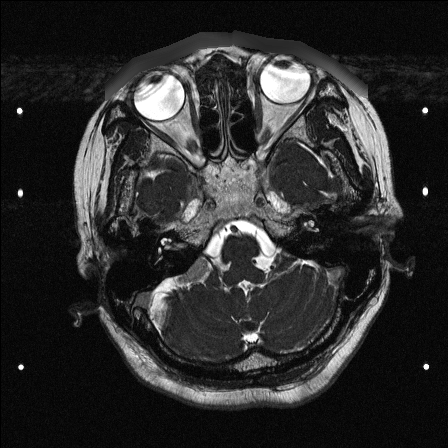
MRI through the posterior fossa, axial plane, 1.5 T. 62-year-old woman; planning study for stereotactic radiosurgery. Anterior is up and the patient's left is on the viewer's right.
Slice 31 of 80, thin-slice T2-weighted CISS (1.5 mm spacing, numbered from below).
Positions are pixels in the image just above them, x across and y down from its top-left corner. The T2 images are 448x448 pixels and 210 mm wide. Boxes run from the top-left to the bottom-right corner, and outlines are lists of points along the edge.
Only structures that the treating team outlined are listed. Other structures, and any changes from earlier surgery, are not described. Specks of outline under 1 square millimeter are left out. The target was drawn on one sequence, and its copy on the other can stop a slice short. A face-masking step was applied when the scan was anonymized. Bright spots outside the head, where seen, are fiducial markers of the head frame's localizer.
On the patient's right side there is a vestibular schwannoma: box left=177, top=256, right=208, bottom=285. Longest in-plane diameter 18 mm, perpendicular width 9.4 mm. It is darker than the cerebrospinal fluid.
The right cochlea: box left=161, top=238, right=172, bottom=245.
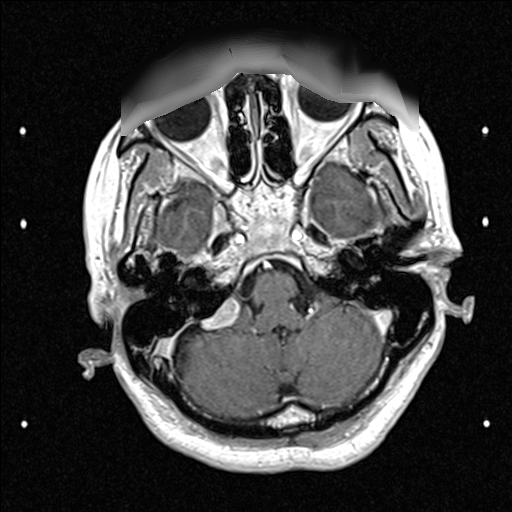
Nearly the same level, T1-weighted with contrast, slice 33/120.
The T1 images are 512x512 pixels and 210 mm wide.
Tumor: outline [205, 329], [203, 325], [203, 321], [210, 318], [223, 306], [229, 298], [233, 300], [237, 303], [237, 311], [232, 323], [229, 325], [215, 329]. Longest in-plane diameter 17 mm, perpendicular width 8.6 mm. It enhances strongly and fairly evenly.
The right cochlea: 2 parts, box left=184, top=277, right=191, bottom=284; box left=192, top=278, right=196, bottom=282.
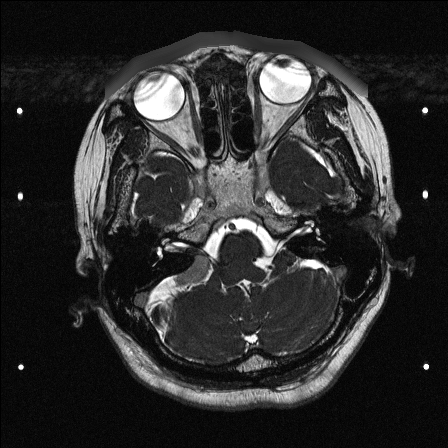
Thin-slice T2-weighted CISS, one slice higher (32/80).
Tumor: box left=176, top=250, right=209, bottom=287. Longest in-plane diameter 20 mm, perpendicular width 11 mm.
The right cochlea: box left=162, top=238, right=170, bottom=245.
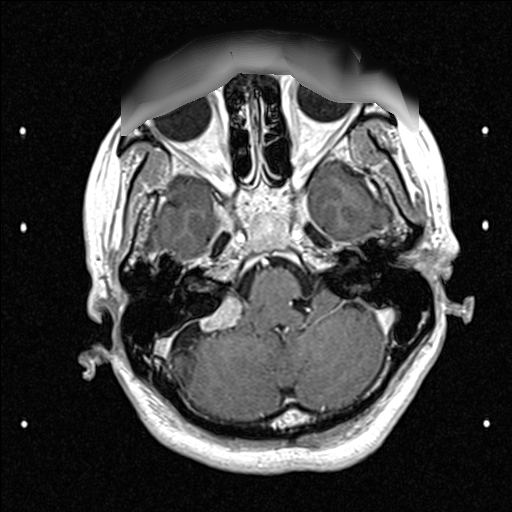
Nearly the same level, T1-weighted with contrast, slice 34/120.
Tumor: outline [238, 299], [238, 315], [232, 324], [220, 331], [204, 332], [202, 330], [200, 323], [203, 318], [211, 315], [218, 309], [224, 302], [225, 293], [231, 293]. Longest in-plane diameter 20 mm, perpendicular width 11 mm. The lesion enhances.
The right cochlea: box left=184, top=277, right=194, bottom=285.
These levels pass through the lower part of a right vestibular schwannoma that spans 21 mm from bottom to top.
The shortest distance from the tumor to the cochlea, over all slices, is 8.2 mm.